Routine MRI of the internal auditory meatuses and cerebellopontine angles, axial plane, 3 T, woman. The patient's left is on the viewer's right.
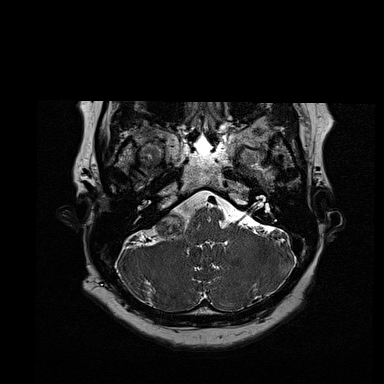
Slice 17 of 60, T2-weighted 3D SPACE (0.5 mm spacing, numbered from below).
FINDINGS:
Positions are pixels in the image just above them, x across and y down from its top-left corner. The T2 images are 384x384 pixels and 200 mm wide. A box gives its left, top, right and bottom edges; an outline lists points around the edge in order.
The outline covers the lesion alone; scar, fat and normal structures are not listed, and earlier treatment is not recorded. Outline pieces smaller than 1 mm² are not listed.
There is a right-sided vestibular schwannoma, box (x1=156 y1=215 x2=185 y2=239). On this slice it is 16 mm along its longest axis and 13 mm across. Its signal is lower than that of CSF on this sequence.
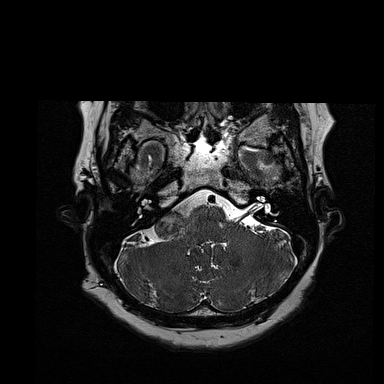
Slice 19 of 60, 1 mm higher.
Schwannoma, box (x1=155 y1=211 x2=191 y2=239). On this slice it is 19 mm along its longest axis and 15 mm across.
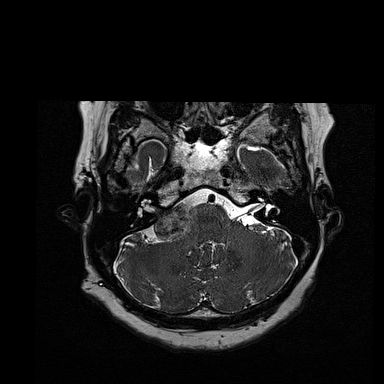
Slice 21 of 60, 1 mm higher.
Schwannoma, box (x1=155 y1=203 x2=193 y2=241). On this slice it is 23 mm along its longest axis and 22 mm across.
Impression:
These levels pass through the lower part of a right vestibular schwannoma that spans 22 mm from bottom to top.